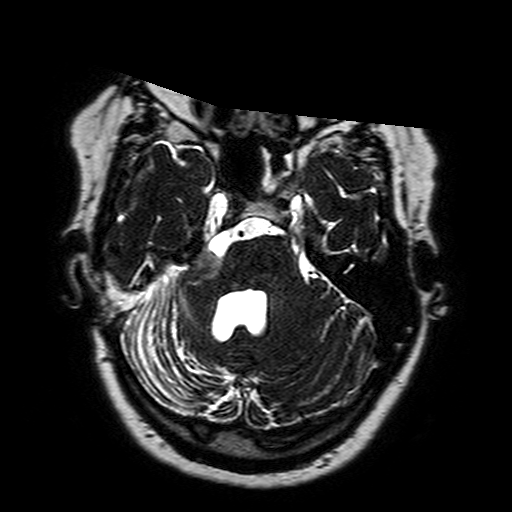
Routine MRI of the internal auditory meatuses and cerebellopontine angles, axial plane, 1.5 T, woman. The patient's left is on the viewer's right.
High-resolution T2-weighted (DRIVE) image, slice 48/72 from the bottom; slice spacing 0.6 mm.
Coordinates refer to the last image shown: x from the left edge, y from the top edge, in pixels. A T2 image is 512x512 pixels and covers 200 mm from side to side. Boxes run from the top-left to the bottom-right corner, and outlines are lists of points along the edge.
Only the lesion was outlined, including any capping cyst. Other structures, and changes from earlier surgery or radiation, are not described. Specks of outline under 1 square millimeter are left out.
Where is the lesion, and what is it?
On the patient's right side there is a vestibular schwannoma: box {"left": 184, "top": 252, "right": 219, "bottom": 282}. Longest in-plane diameter 16 mm, perpendicular width 12 mm. Compared with the bright fluid it appears gray.
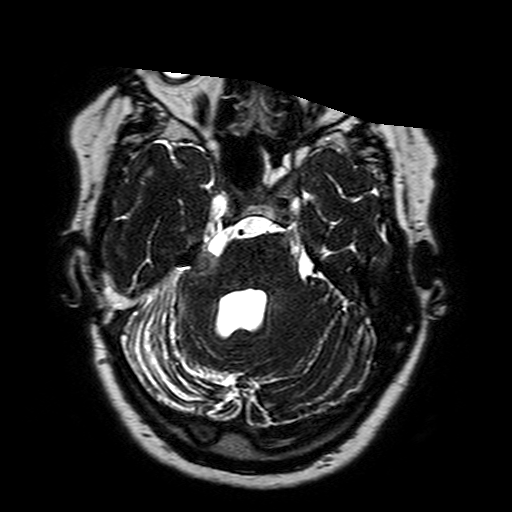
Slice 50 of 72, 1.2 mm higher.
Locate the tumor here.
Tumor: box {"left": 189, "top": 248, "right": 218, "bottom": 281}. Longest in-plane diameter 14 mm, perpendicular width 12 mm. Compared with the bright fluid it appears gray.
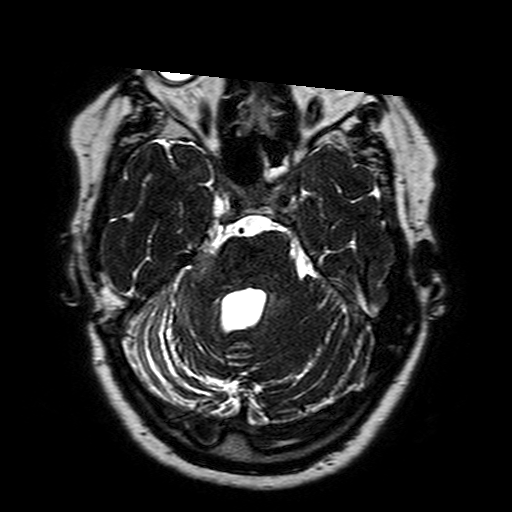
Slice 52 of 72, 1.2 mm higher.
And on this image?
Tumor: box {"left": 194, "top": 251, "right": 215, "bottom": 272}. Longest in-plane diameter 10 mm, perpendicular width 8.5 mm.
These levels pass through the upper part of a right vestibular schwannoma that spans 20 mm from bottom to top.